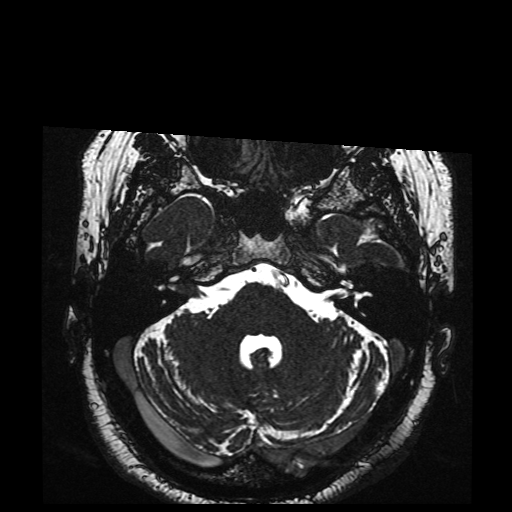
Axial 1.5 T MRI through the temporal bones and posterior fossa of a man; standard radiological display.
Heavily T2-weighted 3D FIESTA image, slice 52/108 from the bottom; slice spacing 0.4 mm.
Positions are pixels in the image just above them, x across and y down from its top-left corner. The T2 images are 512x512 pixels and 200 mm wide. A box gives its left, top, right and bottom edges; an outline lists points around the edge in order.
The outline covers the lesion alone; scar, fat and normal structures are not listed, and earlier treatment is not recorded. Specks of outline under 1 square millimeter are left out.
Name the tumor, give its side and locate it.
Vestibular schwannoma on the right, box (x1=176 y1=284 x2=199 y2=297). On this slice it is 9.9 mm along its longest axis and 5.8 mm across. Its signal is lower than that of CSF on this sequence.
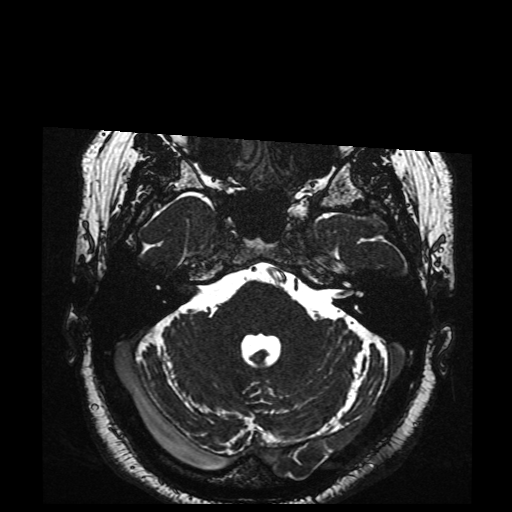
Slice 55 of 108, 1.2 mm higher.
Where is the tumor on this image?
Tumor: box (x1=175 y1=283 x2=198 y2=294). On this slice it is 9.6 mm along its longest axis and 4.4 mm across. This is the highest slice with a tumor outline.
These levels pass through the upper part of a right vestibular schwannoma that spans 5.2 mm from bottom to top.